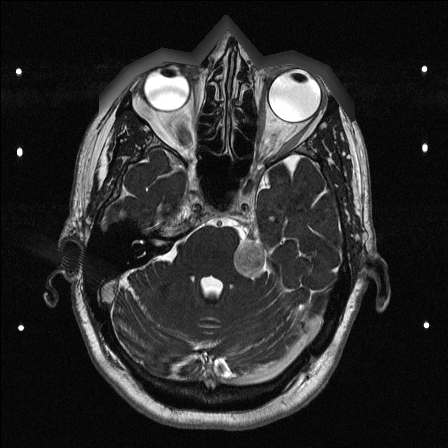
Axial MRI of the head at 1.5 T in a 66-year-old woman, acquired for Gamma Knife radiosurgery planning. The patient's right is on the left of the image.
High-resolution T2-weighted (CISS) image, slice 34/80 from the bottom; slice spacing 1.5 mm.
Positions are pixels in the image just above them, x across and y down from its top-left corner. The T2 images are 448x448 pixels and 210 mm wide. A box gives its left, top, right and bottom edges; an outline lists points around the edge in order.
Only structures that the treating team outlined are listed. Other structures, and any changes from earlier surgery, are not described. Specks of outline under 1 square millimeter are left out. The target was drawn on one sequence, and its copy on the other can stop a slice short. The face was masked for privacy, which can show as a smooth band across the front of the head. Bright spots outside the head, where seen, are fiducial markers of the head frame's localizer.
Vestibular schwannoma (acoustic neuroma) on the left, outline (261,276), (256,279), (251,279), (243,277), (236,270), (233,264), (234,253), (237,248), (243,243), (249,241), (253,242), (264,250), (264,266). Longest in-plane diameter 18 mm, perpendicular width 16 mm. Compared with the bright fluid it appears gray.
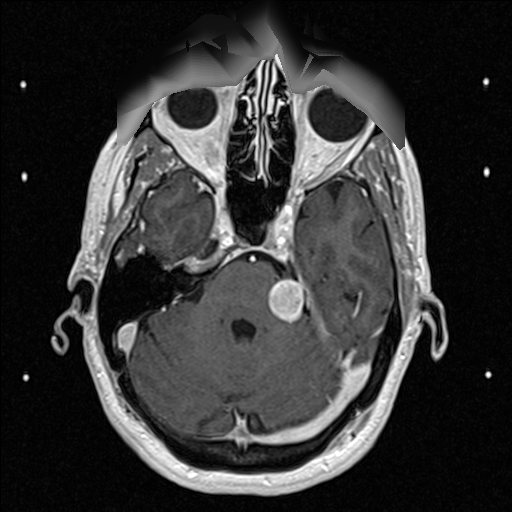
Nearly the same level, contrast-enhanced T1-weighted 3D gradient-echo, slice 44/120.
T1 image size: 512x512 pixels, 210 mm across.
Schwannoma, outline (295,322), (288,322), (279,319), (272,314), (269,307), (269,291), (272,286), (281,279), (291,279), (298,284), (304,291), (302,314), (300,319). Longest in-plane diameter 18 mm, perpendicular width 16 mm. It enhances strongly and fairly evenly.
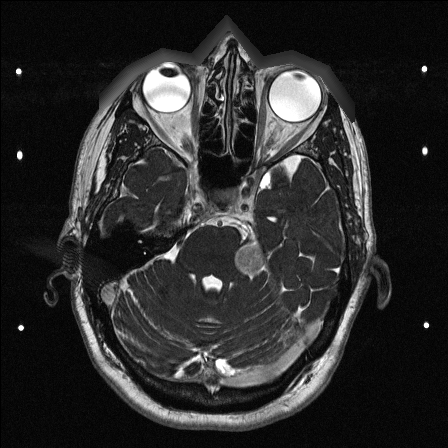
Next slice up, high-resolution T2-weighted (CISS) (35 of 80).
Schwannoma, outline (265,263), (258,275), (252,277), (245,276), (236,268), (234,257), (236,252), (242,245), (246,243), (254,244), (260,251). Longest in-plane diameter 16 mm, perpendicular width 14 mm. It is darker than the cerebrospinal fluid.
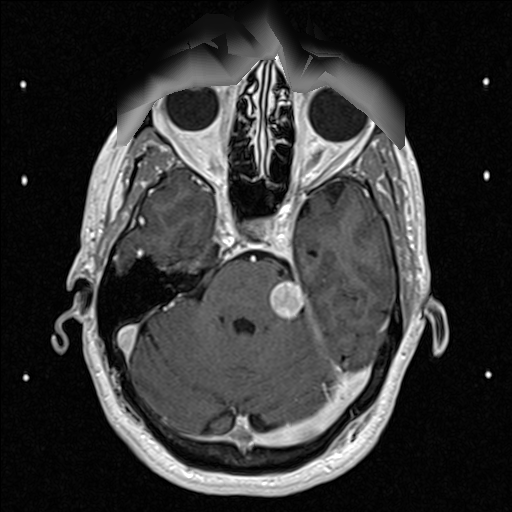
Nearly the same level, contrast-enhanced T1-weighted 3D gradient-echo, slice 45/120.
Schwannoma, outline (297,286), (303,296), (305,303), (297,317), (290,320), (279,317), (271,309), (269,297), (271,291), (277,284), (283,281), (292,282). Longest in-plane diameter 16 mm, perpendicular width 14 mm. Enhancement is strong and mostly uniform.
These levels pass through the upper part of a left vestibular schwannoma (acoustic neuroma) that spans 21 mm from bottom to top.